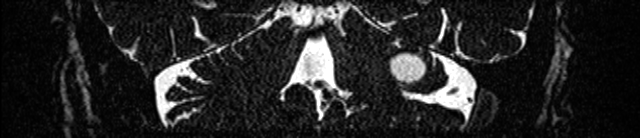
Coronal MRI of the internal auditory canals at 1.5 T in a man, from routine clinical care. The patient's right is on the left of the image. These are multiplanar reformats.
Slice 85 of 100, thin-slice T2-weighted (0.4 mm spacing, numbered from anterior to posterior).
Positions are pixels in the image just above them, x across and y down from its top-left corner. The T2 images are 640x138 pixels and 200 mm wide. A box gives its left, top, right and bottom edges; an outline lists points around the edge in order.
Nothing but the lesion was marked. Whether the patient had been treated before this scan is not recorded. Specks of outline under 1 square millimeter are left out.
Left vestibular schwannoma: outline (401 49), (399 53), (392 53), (389 58), (388 71), (391 73), (395 81), (401 83), (403 87), (412 87), (412 85), (416 82), (424 81), (429 71), (429 64), (426 59), (422 58), (421 54), (413 53), (411 49). Longest in-plane diameter 13 mm, perpendicular width 12 mm.
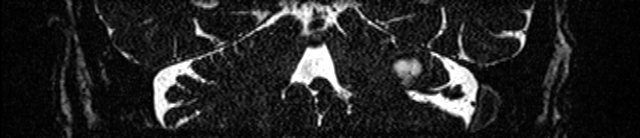
1.2 mm further back: slice 88/100.
Tumor: outline (391 67), (391 70), (397 74), (400 81), (418 81), (419 78), (422 76), (422 72), (424 70), (426 70), (427 65), (421 64), (420 59), (417 59), (417 58), (397 58), (395 61), (393 61), (393 64). Longest in-plane diameter 11 mm, perpendicular width 8 mm.
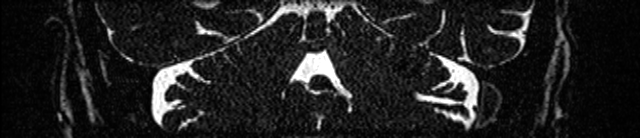
1.2 mm further back: slice 91/100.
Tumor: box {"x1": 397, "y1": 66, "x2": 420, "y2": 74}. Longest in-plane diameter 7.2 mm, perpendicular width 2.8 mm. This is the most posterior slice with a tumor outline.
These levels pass through the back part of the tumor, which measures 29 mm from front to back in all.